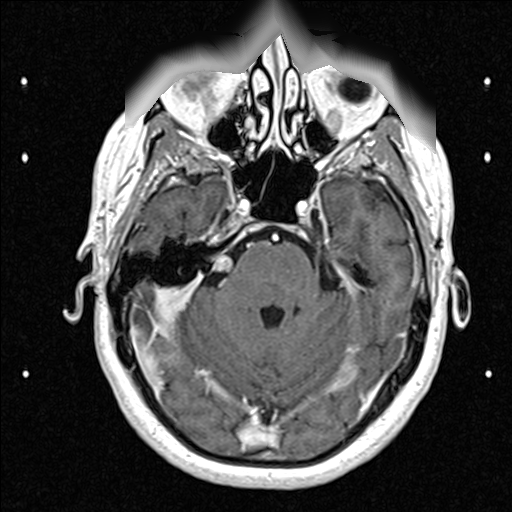
MRI through the posterior fossa, axial plane, 1.5 T. 64-year-old woman; planning study for stereotactic radiosurgery. Anterior is up and the patient's left is on the viewer's right.
Slice 37 of 120, T1-weighted with contrast (1.5 mm spacing, numbered from below).
FINDINGS:
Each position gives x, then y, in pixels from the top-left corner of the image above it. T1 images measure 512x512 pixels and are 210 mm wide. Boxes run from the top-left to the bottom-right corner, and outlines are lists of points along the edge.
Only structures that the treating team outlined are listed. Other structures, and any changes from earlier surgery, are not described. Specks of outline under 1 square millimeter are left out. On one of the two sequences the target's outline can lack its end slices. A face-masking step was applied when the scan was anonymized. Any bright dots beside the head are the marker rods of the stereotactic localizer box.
There is a right-sided vestibular schwannoma, box {"x1": 215, "y1": 255, "x2": 232, "y2": 271}. It measures 7.3 x 6.6 mm on this slice (longest diameter and the width at right angles to it). Enhancement is strong and mostly uniform.
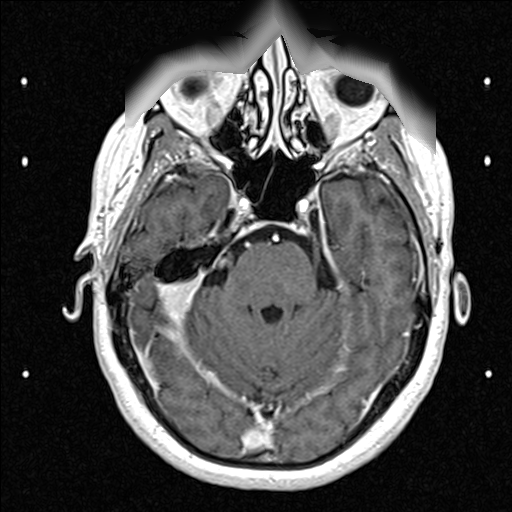
Next slice up, T1-weighted with contrast (38 of 120).
Tumor: box {"x1": 219, "y1": 259, "x2": 226, "y2": 267}. It measures 3.4 x 2.6 mm on this slice (longest diameter and the width at right angles to it). The lesion enhances. This is the highest slice with a tumor outline.
IMPRESSION:
These levels pass through the upper part of a right vestibular schwannoma that spans 9 mm from bottom to top.